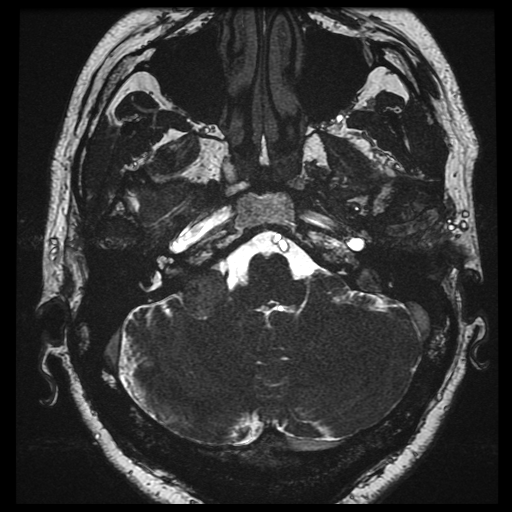
Axial 1.5 T MRI through the temporal bones and posterior fossa of a man; standard radiological display.
High-resolution T2-weighted (FIESTA) image, slice 26/64 from the bottom; slice spacing 0.5 mm.
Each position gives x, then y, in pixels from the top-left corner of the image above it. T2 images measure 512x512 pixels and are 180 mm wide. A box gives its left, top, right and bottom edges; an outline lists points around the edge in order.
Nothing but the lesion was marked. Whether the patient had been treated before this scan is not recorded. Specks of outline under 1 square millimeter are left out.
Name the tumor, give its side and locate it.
On the patient's right side there is a vestibular schwannoma: outline (220, 272), (216, 270), (184, 272), (181, 276), (181, 295), (188, 313), (197, 316), (208, 316), (221, 309), (227, 298), (227, 283). Longest in-plane diameter 18 mm, perpendicular width 18 mm. Compared with the bright fluid it appears gray.
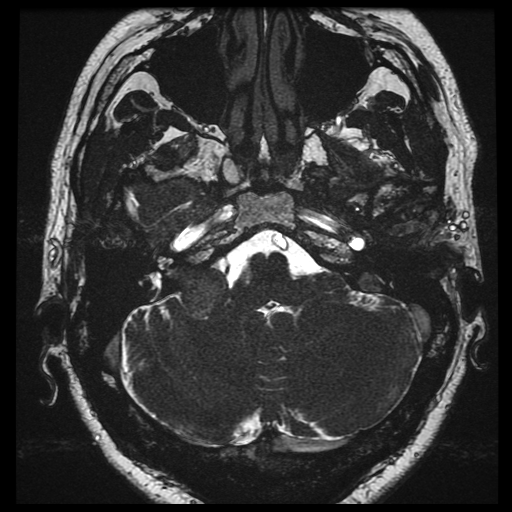
1 mm higher: slice 28/64.
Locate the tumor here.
Schwannoma, outline (174, 273), (173, 278), (179, 284), (184, 308), (190, 315), (202, 318), (208, 314), (214, 314), (227, 301), (229, 288), (223, 273), (215, 268), (192, 269), (179, 267). Longest in-plane diameter 21 mm, perpendicular width 19 mm.
These levels pass through the lower part of the tumor, which is 20 mm tall in all.